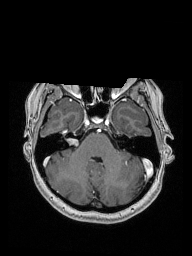
Routine MRI of the internal auditory meatuses and cerebellopontine angles, axial plane, 1.5 T, woman. The patient's left is on the viewer's right.
Post-gadolinium T1-weighted image, slice 58/176 from the bottom; slice spacing 1 mm.
FINDINGS:
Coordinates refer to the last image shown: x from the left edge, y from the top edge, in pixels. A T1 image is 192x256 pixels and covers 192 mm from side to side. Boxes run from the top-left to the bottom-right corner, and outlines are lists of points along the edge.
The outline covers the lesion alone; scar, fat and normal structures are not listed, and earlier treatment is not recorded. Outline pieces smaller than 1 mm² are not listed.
On the patient's right side there is a vestibular schwannoma: box {"left": 66, "top": 138, "right": 79, "bottom": 147}. On this slice it is 14 mm along its longest axis and 10 mm across. It enhances strongly and fairly evenly.
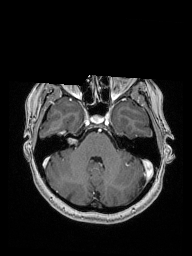
Slice 59 of 176.
Schwannoma, box {"left": 68, "top": 138, "right": 77, "bottom": 145}. On this slice it is 11 mm along its longest axis and 9 mm across. It enhances strongly and fairly evenly.
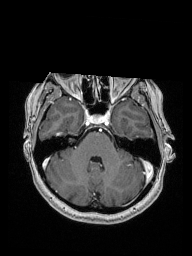
Slice 60 of 176.
Schwannoma, box {"left": 69, "top": 138, "right": 74, "bottom": 142}. On this slice it is 6.2 mm along its longest axis and 5.3 mm across. This is the highest slice with a tumor outline.
Summary:
These levels pass through the upper part of a right vestibular schwannoma that spans 7 mm from bottom to top.